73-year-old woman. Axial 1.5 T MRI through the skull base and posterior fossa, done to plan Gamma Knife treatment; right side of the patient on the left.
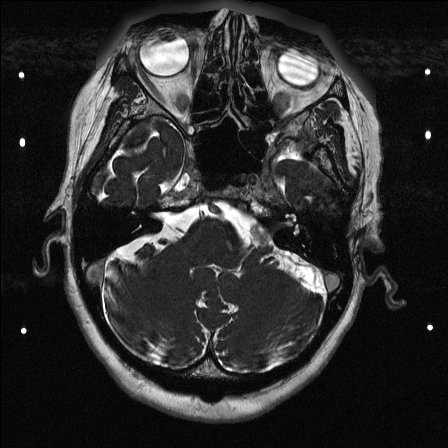
Heavily T2-weighted 3D CISS, slice 27 of 80 (counted upward, 1.5 mm apart).
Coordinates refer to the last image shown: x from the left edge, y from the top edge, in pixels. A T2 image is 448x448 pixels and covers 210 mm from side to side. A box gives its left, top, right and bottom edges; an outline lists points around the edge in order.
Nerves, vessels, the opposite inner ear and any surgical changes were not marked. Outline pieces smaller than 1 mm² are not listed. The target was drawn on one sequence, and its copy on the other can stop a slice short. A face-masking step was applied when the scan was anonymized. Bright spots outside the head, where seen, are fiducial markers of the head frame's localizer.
There is a left-sided vestibular schwannoma, box x1=252, y1=225, x2=278, y2=247. Longest in-plane diameter 12 mm, perpendicular width 11 mm. Its signal is lower than that of CSF on this sequence.
Cochlea on the left, box x1=285, y1=214, x2=296, y2=222.
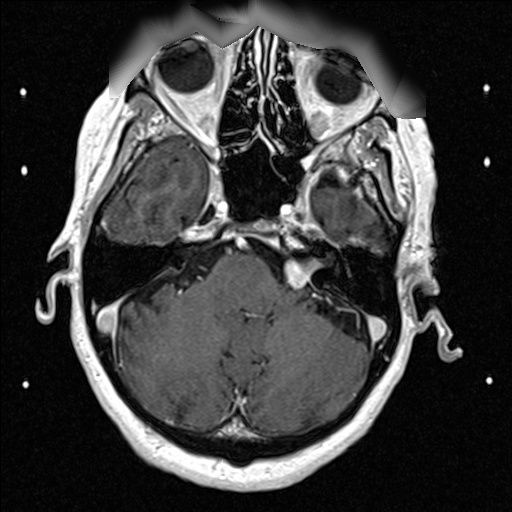
Nearly the same level, contrast-enhanced T1-weighted 3D gradient-echo, slice 37/120.
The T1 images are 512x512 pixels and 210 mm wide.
The tumor on this image: box x1=284, y1=258, x2=323, y2=290. Longest in-plane diameter 16 mm, perpendicular width 13 mm. The enhancement is patchy, and part of the lesion stays darker.
Cochlea on the left, box x1=325, y1=251, x2=337, y2=260.
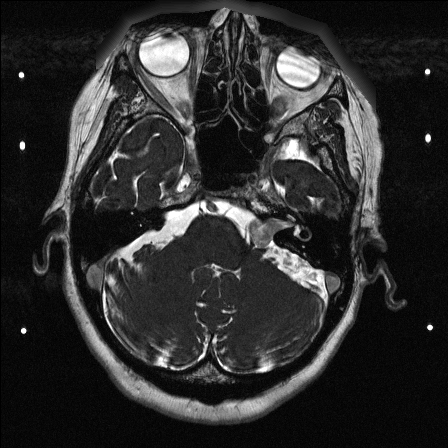
Next slice up, heavily T2-weighted 3D CISS (28 of 80).
The tumor on this image: box x1=248, y1=219, x2=285, y2=249. Longest in-plane diameter 17 mm, perpendicular width 14 mm. Its signal is lower than that of CSF on this sequence.
Cochlea on the left, box x1=287, y1=214, x2=296, y2=221.
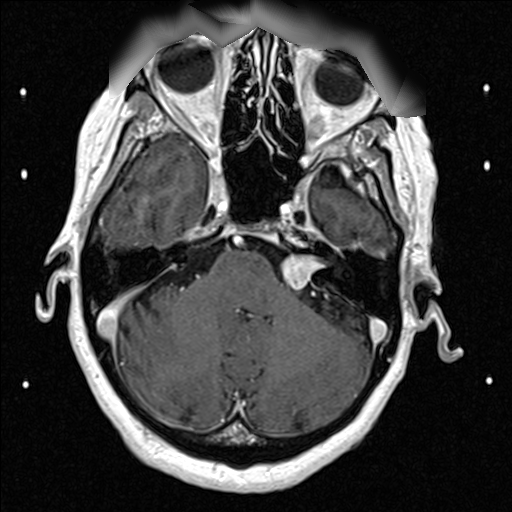
Nearly the same level, contrast-enhanced T1-weighted 3D gradient-echo, slice 38/120.
The tumor on this image: box x1=281, y1=255, x2=325, y2=291. Longest in-plane diameter 18 mm, perpendicular width 15 mm. The lesion enhances fairly homogeneously.
Largest axial size 18 x 15 mm, craniocaudal extent 14 mm, volume 1.4 cm³ (from the T1 outlines on all slices).
The shortest distance from the tumor to the cochlea, over all slices, is 3.4 mm.